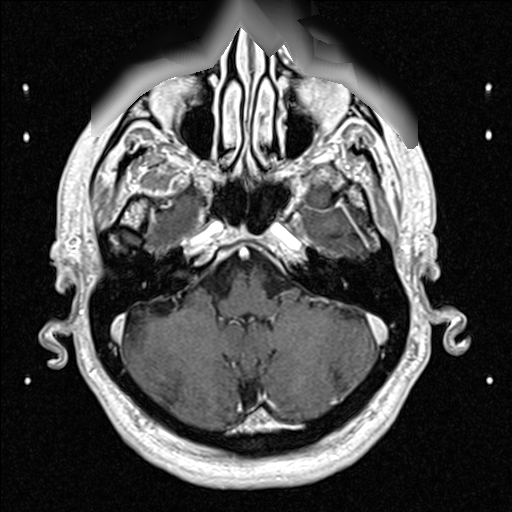
Stereotactic planning MRI (1.5 T), axial, 67-year-old man. Standard radiological display.
T1-weighted with contrast image, slice 30/120 from the bottom; slice spacing 1.5 mm.
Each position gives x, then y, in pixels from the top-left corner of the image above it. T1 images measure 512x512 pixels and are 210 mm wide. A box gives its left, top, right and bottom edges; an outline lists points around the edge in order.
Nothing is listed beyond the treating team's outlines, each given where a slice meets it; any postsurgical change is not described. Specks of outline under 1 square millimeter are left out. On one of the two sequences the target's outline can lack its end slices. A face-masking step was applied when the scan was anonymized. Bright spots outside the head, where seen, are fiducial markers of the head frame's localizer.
There is a right-sided vestibular schwannoma, box left=194, top=277, right=197, bottom=280. Longest in-plane diameter 1.4 mm, perpendicular width 1.1 mm. The tumor's outline begins on this slice and continues upward.
Cochlea on the right, 2 parts, box left=161, top=265, right=166, bottom=272; box left=167, top=265, right=171, bottom=271.
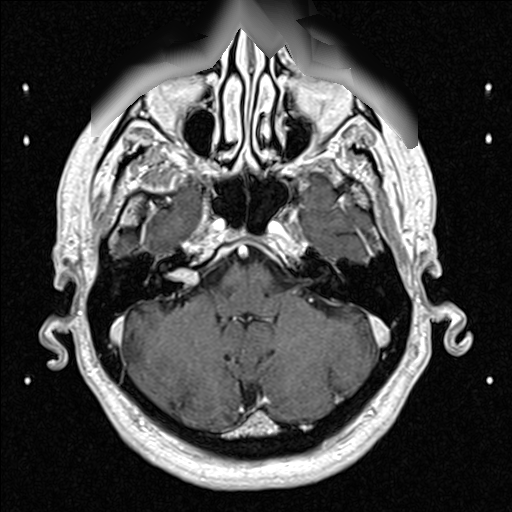
Next slice up, T1-weighted with contrast (31 of 120).
The tumor on this image: outline [168, 276], [170, 273], [182, 269], [195, 272], [198, 273], [199, 277], [197, 280], [190, 285], [186, 284], [182, 281], [175, 280]. Longest in-plane diameter 13 mm, perpendicular width 6.4 mm. Enhancement is strong and mostly uniform.
Cochlea on the right, 2 parts, box left=159, top=263, right=166, bottom=272; box left=167, top=264, right=172, bottom=269.
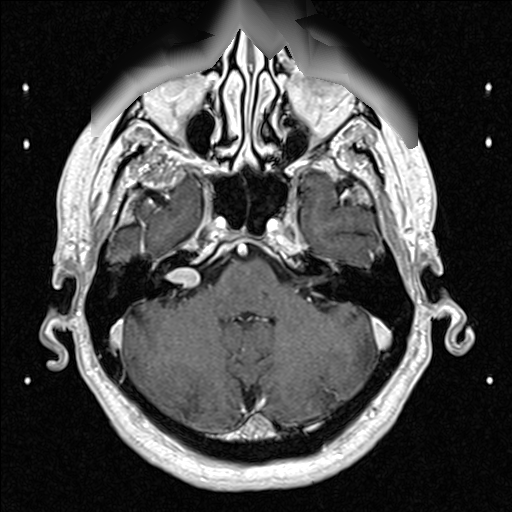
Next slice up, T1-weighted with contrast (32 of 120).
The tumor on this image: outline [200, 282], [195, 286], [186, 288], [183, 286], [182, 283], [172, 282], [167, 279], [166, 276], [168, 274], [177, 269], [189, 268], [194, 269], [198, 272], [200, 276]. Longest in-plane diameter 14 mm, perpendicular width 8.2 mm.
Cochlea on the right, box left=159, top=264, right=171, bottom=272.
Right vestibular schwannoma, 14 x 8.2 mm at its widest on T1, 7.5 mm craniocaudally; volume 0.40 cm³.
At their closest over all slices, the outlines of the tumor and the cochlea are 1.8 mm apart.